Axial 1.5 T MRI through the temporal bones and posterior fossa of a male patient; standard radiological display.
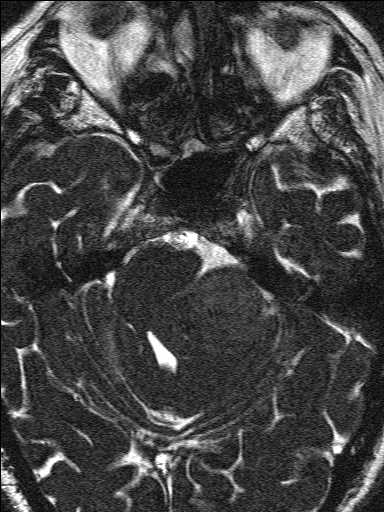
Heavily T2-weighted 3D CISS image, slice 27/40 from the bottom; slice spacing 0.9 mm.
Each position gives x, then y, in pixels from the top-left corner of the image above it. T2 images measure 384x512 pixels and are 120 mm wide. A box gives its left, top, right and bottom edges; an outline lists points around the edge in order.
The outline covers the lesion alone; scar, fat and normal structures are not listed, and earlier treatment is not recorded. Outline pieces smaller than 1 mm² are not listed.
There is a left-sided vestibular schwannoma (acoustic neuroma), outline (220, 266), (200, 275), (175, 299), (172, 318), (187, 334), (205, 345), (236, 349), (248, 345), (262, 330), (267, 301), (243, 271), (236, 266). On this slice it is 30 mm along its longest axis and 26 mm across. Compared with the bright fluid it appears gray.
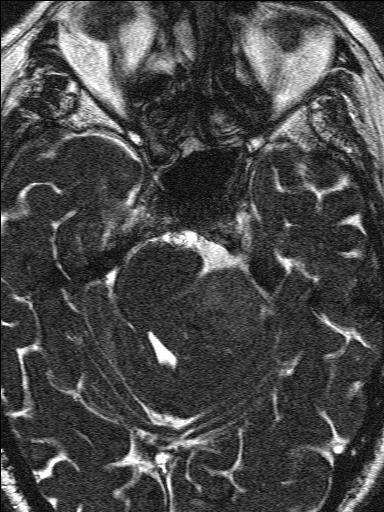
Slice 28 of 40, 0.9 mm higher.
Tumor: outline (220, 266), (194, 282), (190, 292), (175, 300), (170, 310), (182, 331), (205, 346), (230, 352), (240, 350), (255, 338), (265, 321), (265, 298), (238, 267). On this slice it is 30 mm along its longest axis and 27 mm across.
These levels pass through the upper part of the tumor, which is 34 mm tall in all.